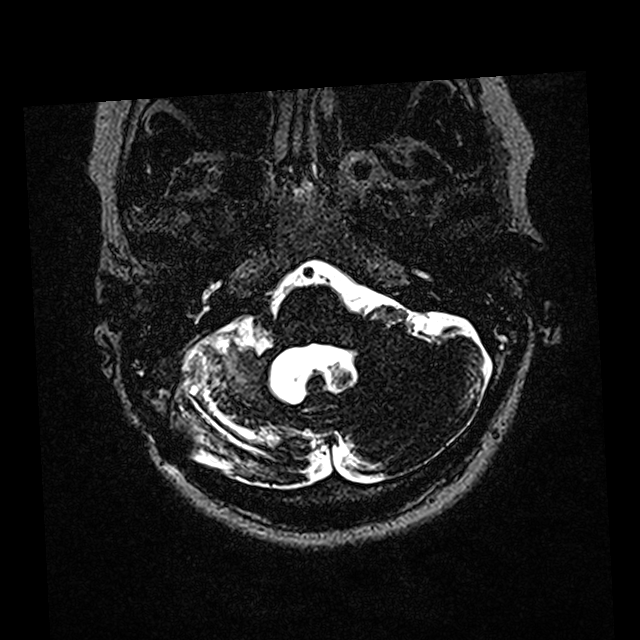
Axial 1.5 T MRI through the temporal bones and posterior fossa of a female patient; standard radiological display.
Slice 27 of 72, T2-weighted 3D SPACE (0.6 mm spacing, numbered from below).
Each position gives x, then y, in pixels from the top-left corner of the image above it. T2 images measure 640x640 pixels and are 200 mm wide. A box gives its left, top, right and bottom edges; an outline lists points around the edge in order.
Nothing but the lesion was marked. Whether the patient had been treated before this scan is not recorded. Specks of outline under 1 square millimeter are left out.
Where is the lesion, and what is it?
Right vestibular schwannoma: box (x1=245 y1=298 x2=272 y2=329). On this slice it is 11 mm along its longest axis and 7.6 mm across. It is darker than the cerebrospinal fluid.
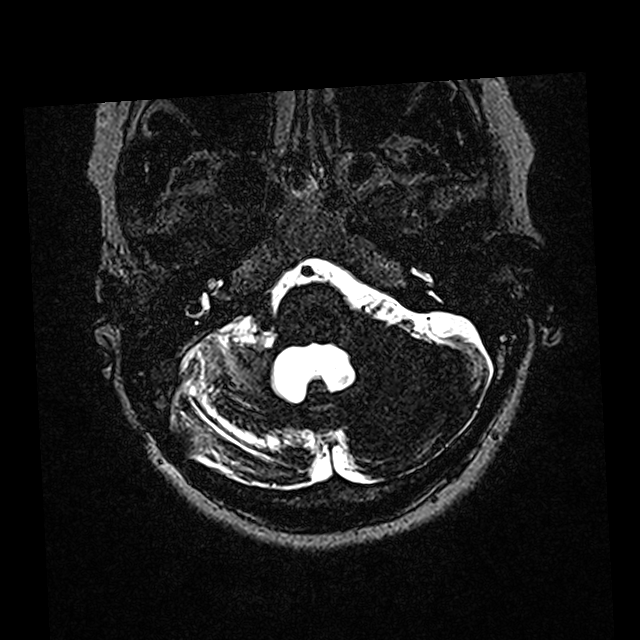
Slice 29 of 72.
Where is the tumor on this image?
The tumor on this image: box (x1=232 y1=293 x2=272 y2=331). On this slice it is 16 mm along its longest axis and 11 mm across. Its signal is lower than that of CSF on this sequence.
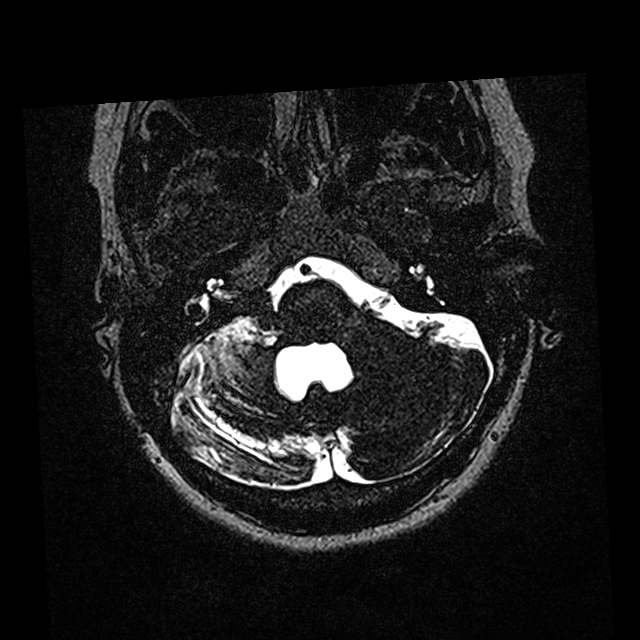
Slice 31 of 72.
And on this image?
The tumor on this image: box (x1=233 y1=291 x2=273 y2=330). On this slice it is 15 mm along its longest axis and 12 mm across.
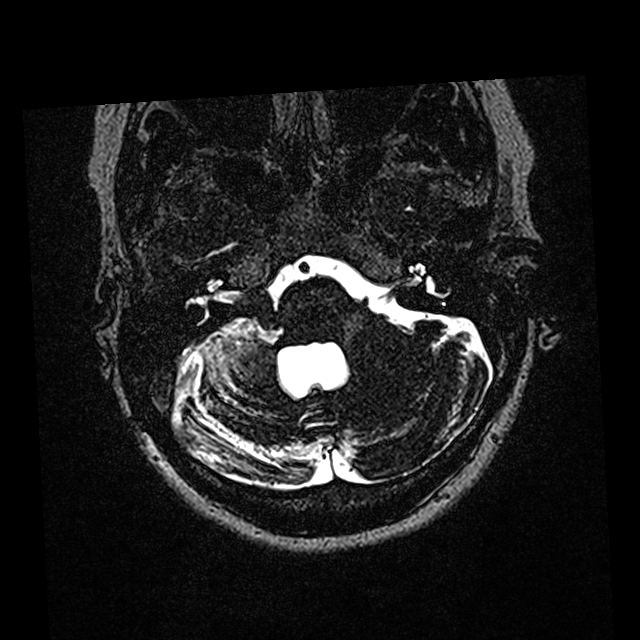
Slice 33 of 72.
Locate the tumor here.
The tumor on this image: box (x1=234 y1=288 x2=275 y2=329). On this slice it is 14 mm along its longest axis and 11 mm across. It is darker than the cerebrospinal fluid.
Largest axial size 16 x 11 mm, craniocaudal extent 19 mm, volume 1.2 cm³ (from the T2 outlines on all slices).